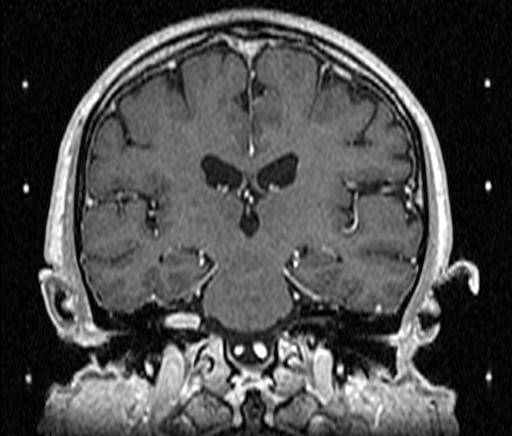
Coronal reformats of a 1.5 T MRI of the head in a 67-year-old man, acquired in the axial plane for Gamma Knife radiosurgery planning. The head is up and the patient's right is on the left of the image.
Contrast-enhanced T1-weighted, coronal plane.
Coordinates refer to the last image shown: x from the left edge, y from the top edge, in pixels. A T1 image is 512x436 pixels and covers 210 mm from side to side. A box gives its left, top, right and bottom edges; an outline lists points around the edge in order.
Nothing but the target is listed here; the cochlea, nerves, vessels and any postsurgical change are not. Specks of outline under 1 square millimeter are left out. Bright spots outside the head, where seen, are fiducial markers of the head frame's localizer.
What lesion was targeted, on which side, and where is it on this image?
Vestibular schwannoma on the right, box left=166, top=313, right=200, bottom=329. It measures 14 mm from side to side and 6.6 mm from top to bottom in this plane. Enhancement is strong and mostly uniform.
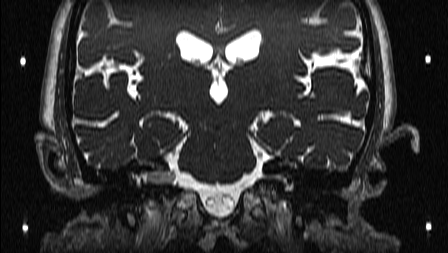
High-resolution T2-weighted (CISS), same coronal plane.
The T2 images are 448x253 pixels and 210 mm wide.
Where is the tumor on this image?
Schwannoma, box left=146, top=170, right=176, bottom=184. It measures 14 mm from side to side and 6.6 mm from top to bottom in this plane. Its signal is lower than that of CSF on this sequence.
Overall extent on T1: 14 mm transverse, 8.4 mm anteroposterior, 7.5 mm craniocaudal. Volume 0.40 cm³.